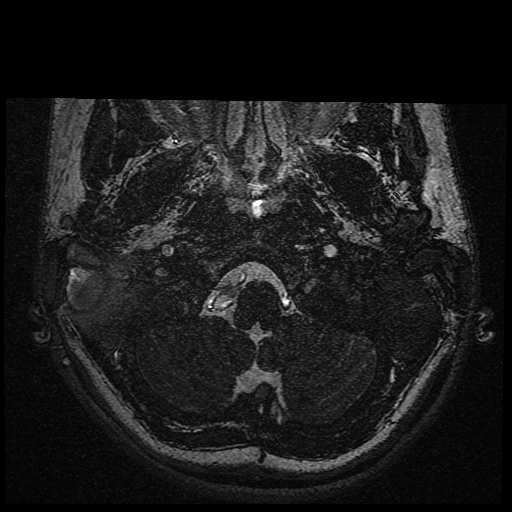
Axial MRI of the internal auditory canals at 1.5 T in a female patient, from routine clinical care. The patient's right is on the left of the image.
Slice 5 of 96, FIESTA (0.4 mm spacing, numbered from below).
Findings:
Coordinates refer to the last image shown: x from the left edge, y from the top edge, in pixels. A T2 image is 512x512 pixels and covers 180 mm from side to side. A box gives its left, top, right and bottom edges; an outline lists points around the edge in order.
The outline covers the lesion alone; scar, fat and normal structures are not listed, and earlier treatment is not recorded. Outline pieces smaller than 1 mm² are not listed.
Acoustic neuroma (vestibular schwannoma) on the right, box x1=227, y1=288, x2=237, y2=297. Longest in-plane diameter 3.9 mm, perpendicular width 3.1 mm. This slice clips the lower edge of the tumor.
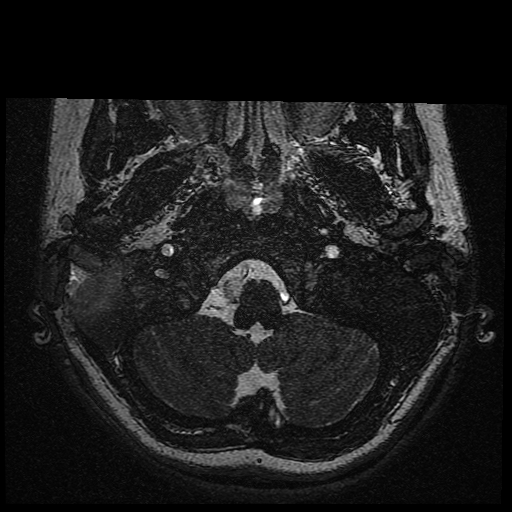
Slice 8 of 96.
The tumor on this image: box x1=224, y1=279, x2=245, y2=300. Longest in-plane diameter 8.8 mm, perpendicular width 8.4 mm. Compared with the bright fluid it appears gray.
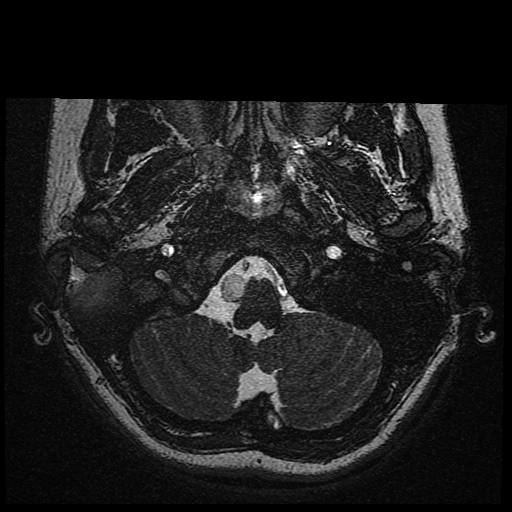
Slice 11 of 96.
The tumor on this image: box x1=221, y1=276, x2=245, y2=303. Longest in-plane diameter 11 mm, perpendicular width 10 mm.
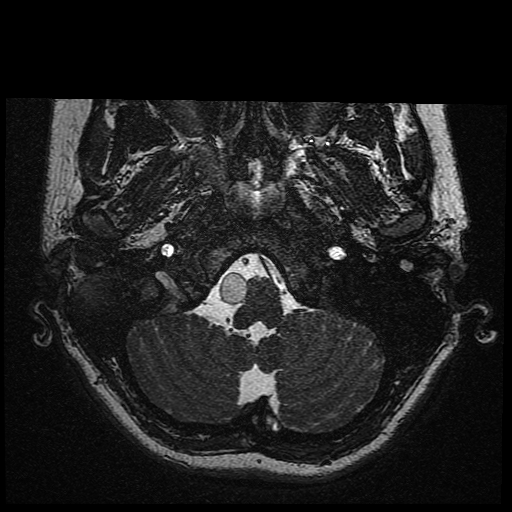
Slice 14 of 96.
The tumor on this image: box x1=220, y1=273, x2=246, y2=305. Longest in-plane diameter 12 mm, perpendicular width 11 mm.
IMPRESSION:
These levels pass through the lower part of the tumor, which is 33 mm tall in all.